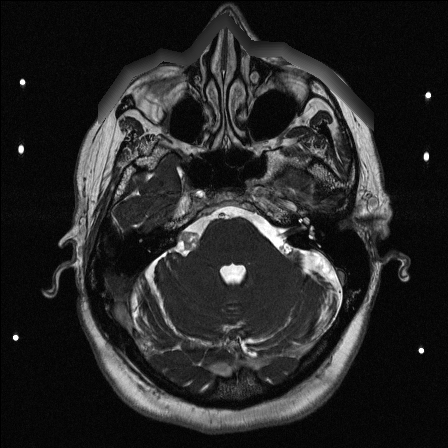
Axial MRI of the head at 1.5 T in a 58-year-old female patient, acquired for Gamma Knife radiosurgery planning. The patient's right is on the left of the image.
Slice 25 of 80, thin-slice T2-weighted CISS (1.5 mm spacing, numbered from below).
Findings:
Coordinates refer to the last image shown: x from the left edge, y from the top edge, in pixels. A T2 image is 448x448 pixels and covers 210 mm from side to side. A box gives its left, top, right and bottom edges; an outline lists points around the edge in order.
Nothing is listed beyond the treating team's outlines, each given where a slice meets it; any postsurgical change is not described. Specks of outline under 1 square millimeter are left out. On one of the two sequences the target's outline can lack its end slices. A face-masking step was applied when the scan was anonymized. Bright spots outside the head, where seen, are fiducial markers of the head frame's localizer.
There is a right-sided vestibular schwannoma (acoustic neuroma), box left=177, top=232, right=198, bottom=251. Longest in-plane diameter 11 mm, perpendicular width 10 mm.
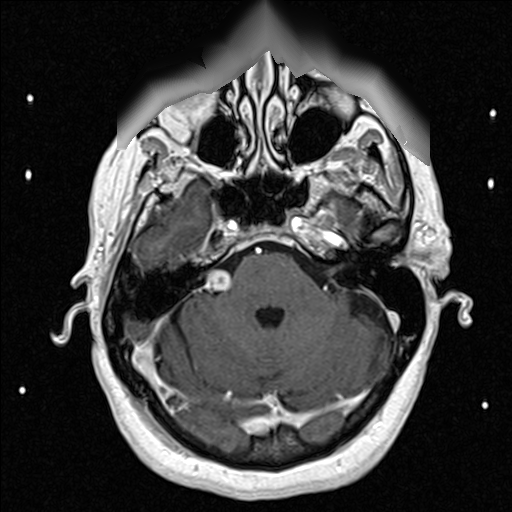
Contrast-enhanced T1-weighted image at about the same level (slice 41 of 120).
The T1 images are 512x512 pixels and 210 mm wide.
Tumor: box left=206, top=270, right=231, bottom=291. Longest in-plane diameter 11 mm, perpendicular width 10 mm. The lesion enhances.
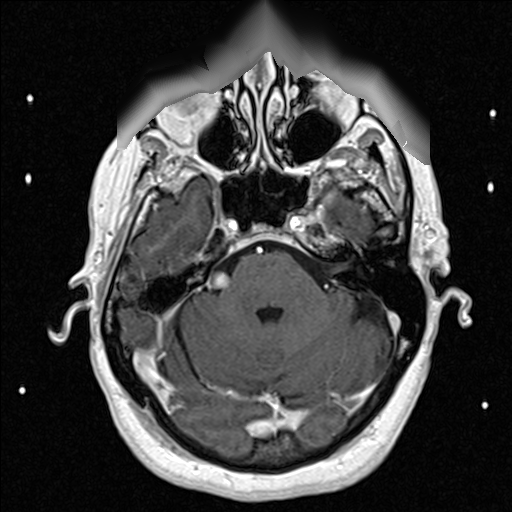
Slice 42 of 120, contrast-enhanced T1-weighted.
Tumor: box left=212, top=272, right=229, bottom=288. Longest in-plane diameter 7.3 mm, perpendicular width 7 mm. It is bright after contrast. The tumor's outline ends on this slice.
Impression:
These levels pass through the upper part of a right vestibular schwannoma (acoustic neuroma) that spans 9 mm from bottom to top.